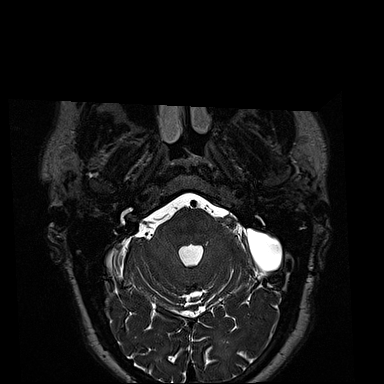
Routine clinical MRI of the inner ear region (axial, 3 T), man; right side of the patient on the left.
T2-weighted 3D SPACE, slice 17 of 56 (counted upward, 0.6 mm apart).
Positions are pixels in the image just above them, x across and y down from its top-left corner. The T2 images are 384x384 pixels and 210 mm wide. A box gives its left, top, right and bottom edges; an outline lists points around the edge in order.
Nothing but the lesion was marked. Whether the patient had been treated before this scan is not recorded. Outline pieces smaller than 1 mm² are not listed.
Left acoustic neuroma (vestibular schwannoma): box [217, 216, 236, 229]. Longest in-plane diameter 11 mm, perpendicular width 6.8 mm. Compared with the bright fluid it appears gray.
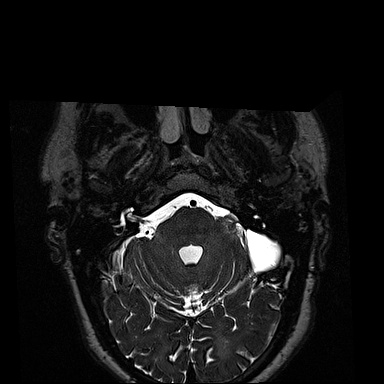
1.1 mm higher: slice 19/56.
Tumor: box [218, 216, 235, 231]. Longest in-plane diameter 11 mm, perpendicular width 7.4 mm.
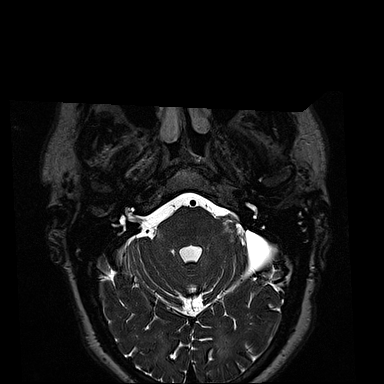
1.1 mm higher: slice 21/56.
Tumor: outline (220, 217), (220, 220), (223, 223), (225, 221), (230, 221), (231, 220), (232, 221), (231, 223), (228, 224), (228, 227), (231, 231), (234, 231), (237, 229), (237, 225), (235, 223), (236, 220), (233, 219), (230, 215). Longest in-plane diameter 11 mm, perpendicular width 6.7 mm. It is darker than the cerebrospinal fluid.
These levels pass through the middle part of the tumor, which is 14 mm tall in all.